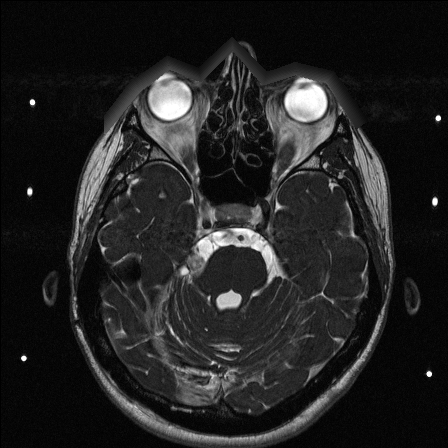
Stereotactic planning MRI (1.5 T), axial, 43-year-old female patient. Standard radiological display.
High-resolution T2-weighted (CISS) image, slice 33/80 from the bottom; slice spacing 1.5 mm.
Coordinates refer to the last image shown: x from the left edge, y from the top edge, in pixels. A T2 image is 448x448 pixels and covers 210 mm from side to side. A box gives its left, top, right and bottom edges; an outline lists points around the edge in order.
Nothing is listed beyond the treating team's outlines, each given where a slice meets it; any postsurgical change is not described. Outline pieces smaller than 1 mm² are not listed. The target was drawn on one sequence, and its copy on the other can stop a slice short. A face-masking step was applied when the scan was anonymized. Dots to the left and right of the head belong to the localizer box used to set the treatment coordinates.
There is a right-sided acoustic neuroma (vestibular schwannoma), box left=187, top=254, right=205, bottom=278. On this slice it is 11 mm along its longest axis and 8.6 mm across. Its signal is lower than that of CSF on this sequence.
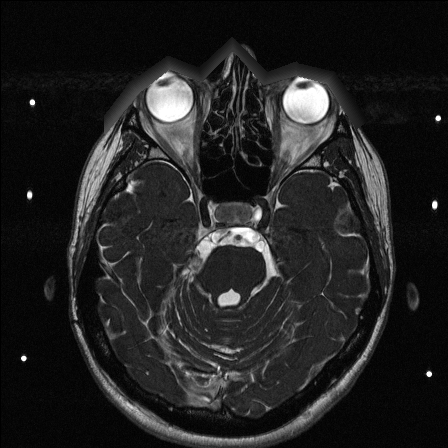
Next slice up, high-resolution T2-weighted (CISS) (34 of 80).
Schwannoma, box left=191, top=257, right=202, bottom=271. On this slice it is 6.6 mm along its longest axis and 5.3 mm across.
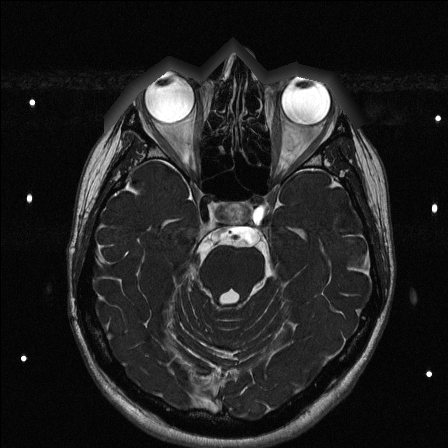
Next slice up, high-resolution T2-weighted (CISS) (35 of 80).
Schwannoma, box left=194, top=261, right=198, bottom=266. On this slice it is 2.5 mm along its longest axis and 2 mm across.
These levels pass through the upper part of the tumor, which is 16 mm tall in all.